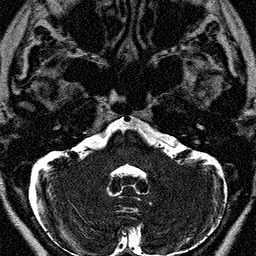
Axial 1 T MRI through the temporal bones and posterior fossa of a female patient; standard radiological display.
T2-weighted image, slice 6/30 from the bottom; slice spacing 0.7 mm.
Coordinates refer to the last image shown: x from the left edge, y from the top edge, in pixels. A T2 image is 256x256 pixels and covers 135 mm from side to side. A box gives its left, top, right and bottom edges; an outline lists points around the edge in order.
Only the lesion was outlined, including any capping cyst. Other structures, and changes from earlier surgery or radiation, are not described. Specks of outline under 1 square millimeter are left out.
Left acoustic neuroma (vestibular schwannoma): box left=175, top=140, right=178, bottom=147. Longest in-plane diameter 3.8 mm, perpendicular width 2.3 mm. This slice clips the lower edge of the tumor.
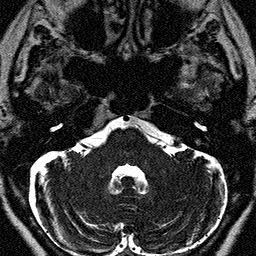
Slice 8 of 30, 1.4 mm higher.
Schwannoma, box left=172, top=138, right=180, bottom=147. Longest in-plane diameter 5.9 mm, perpendicular width 4 mm.
These levels pass through the lower part of a left acoustic neuroma (vestibular schwannoma) that spans 9.1 mm from bottom to top.